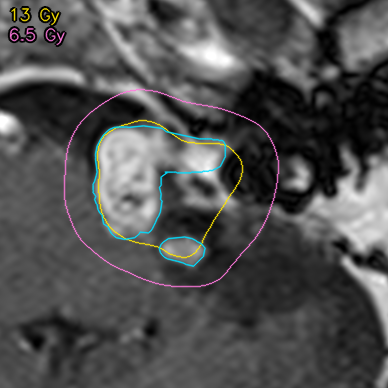
Radiosurgery plan review: outlines and dose lines on magnified axial MRI, field 53 mm wide, radiological orientation. 54-year-old woman.
Lower level, contrast-enhanced T1-weighted.
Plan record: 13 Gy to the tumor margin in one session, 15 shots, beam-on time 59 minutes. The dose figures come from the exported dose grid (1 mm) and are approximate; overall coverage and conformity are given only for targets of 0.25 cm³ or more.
The cyan line is the outline of the target, a left vestibular schwannoma (acoustic neuroma). The yellow line is the prescription isodose, 13 Gy, and the pink line is half of it, 6.5 Gy. The prescription line covers about 91% of the target on this slice.
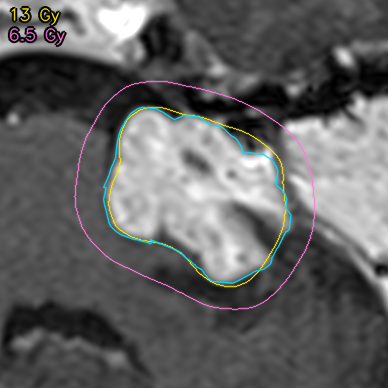
Level of the largest cross-section, contrast-enhanced T1-weighted.
The prescription line covers about 96% of the target on this slice.
The target volume is 4.2 cm³ and the prescription isodose volume is 4.7 cm³. Coverage is about 94% and selectivity about 0.85, for a Paddick conformity index of about 0.80. The gradient index is about 2.5. The maximum dose is about 25 Gy, so the prescription falls on the 51% isodose.